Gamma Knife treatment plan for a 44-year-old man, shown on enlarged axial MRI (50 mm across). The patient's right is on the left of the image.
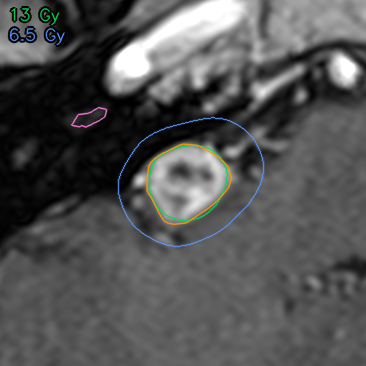
T1-weighted with contrast, lower part of the target.
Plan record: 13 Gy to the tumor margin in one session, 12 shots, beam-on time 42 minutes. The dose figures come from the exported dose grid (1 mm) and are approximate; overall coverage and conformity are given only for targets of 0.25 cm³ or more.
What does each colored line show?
A right acoustic neuroma (vestibular schwannoma) is outlined in orange. The prescription dose of 13 Gy is drawn in green and the 6.5 Gy isodose in blue. The pink line outlines the right cochlea. On this slice about 93% of the target is inside the prescription isodose. The cochlea lies outside the 6.5 Gy line on this slice.
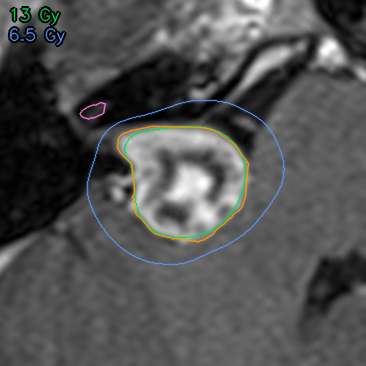
T1-weighted with contrast, largest cross-section of the target.
On this slice about 93% of the target is inside the prescription isodose. The cochlea lies outside the 6.5 Gy line on this slice.
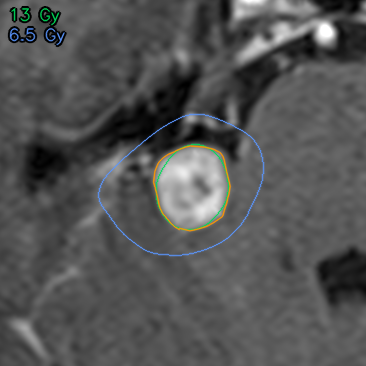
Upper level, T1-weighted with contrast.
On this slice about 94% of the target is inside the prescription isodose.
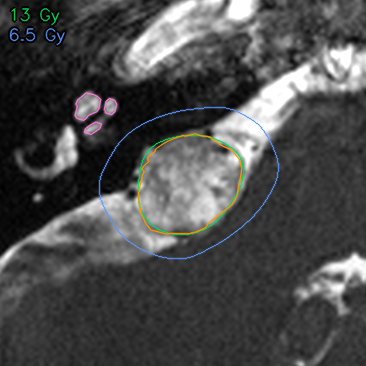
Cochlear level, thin-slice T2-weighted CISS.
On this slice about 98% of the target is inside the prescription isodose. The cochlea lies outside the 6.5 Gy line on this slice.
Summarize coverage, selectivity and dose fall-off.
Target 2.2 cm³; prescription isodose volume 2.2 cm³; coverage ~94%; selectivity ~0.94; Paddick conformity index ~0.89; gradient index ~2.8; maximum dose ~26 Gy (prescription at the 50% isodose).
Whole-cochlea dose: mean ~2.5 Gy, maximum ~3.8 Gy.